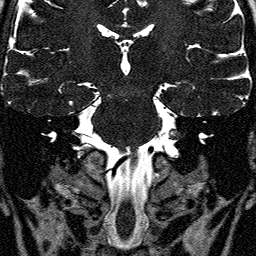
Coronal MRI of the internal auditory canals at 1 T in a woman, from routine clinical care. The patient's right is on the left of the image.
T2-weighted, slice 25 of 34 (counted from the front, 0.7 mm apart).
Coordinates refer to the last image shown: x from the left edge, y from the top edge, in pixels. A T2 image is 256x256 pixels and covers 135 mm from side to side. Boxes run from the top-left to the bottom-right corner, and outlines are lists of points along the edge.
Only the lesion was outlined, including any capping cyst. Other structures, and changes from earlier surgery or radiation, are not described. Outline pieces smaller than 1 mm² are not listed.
On the patient's left side there is a vestibular schwannoma: box x1=169, y1=129, x2=189, y2=140. Longest in-plane diameter 11 mm, perpendicular width 6.7 mm. Its signal is lower than that of CSF on this sequence.
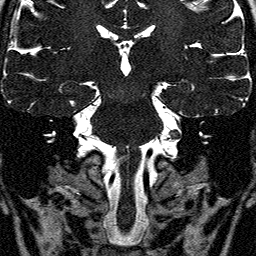
Slice 27 of 34, 1.4 mm further back.
Schwannoma, box x1=169, y1=130, x2=182, y2=139. Longest in-plane diameter 7.3 mm, perpendicular width 5.5 mm.
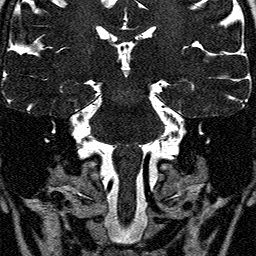
Slice 29 of 34, 1.4 mm further back.
Schwannoma, box x1=171, y1=134, x2=179, y2=136. Longest in-plane diameter 4.3 mm, perpendicular width 1.4 mm. This slice clips the back edge of the tumor.
These levels pass through the back part of a left vestibular schwannoma that spans 9.8 mm from front to back.